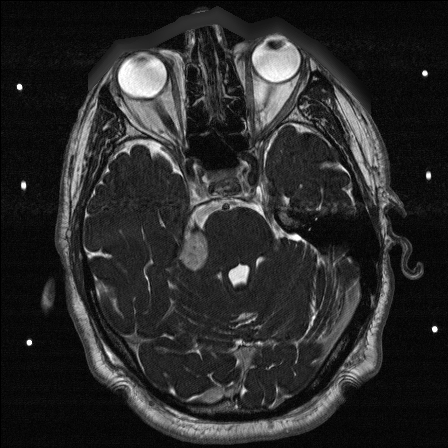
58-year-old male patient. Axial 1.5 T MRI through the skull base and posterior fossa, done to plan Gamma Knife treatment; right side of the patient on the left.
Thin-slice T2-weighted CISS image, slice 29/80 from the bottom; slice spacing 1.5 mm.
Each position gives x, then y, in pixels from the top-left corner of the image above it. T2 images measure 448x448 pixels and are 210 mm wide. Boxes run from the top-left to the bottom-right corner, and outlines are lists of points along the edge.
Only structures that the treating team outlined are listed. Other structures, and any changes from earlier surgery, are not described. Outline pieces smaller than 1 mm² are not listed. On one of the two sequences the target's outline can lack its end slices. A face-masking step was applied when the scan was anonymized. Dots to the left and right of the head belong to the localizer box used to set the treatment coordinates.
Right vestibular schwannoma: box left=180, top=231, right=208, bottom=271. It measures 19 x 13 mm on this slice (longest diameter and the width at right angles to it). It is darker than the cerebrospinal fluid.
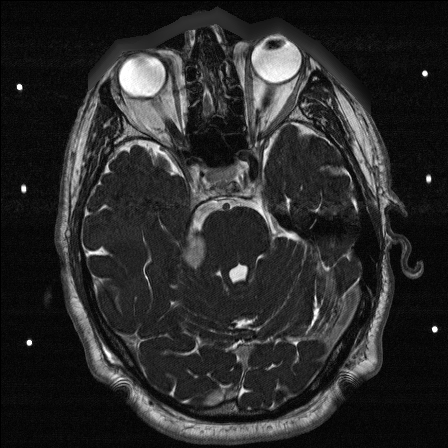
Slice 30 of 80, thin-slice T2-weighted CISS.
The tumor on this image: box left=182, top=235, right=206, bottom=268. It measures 16 x 11 mm on this slice (longest diameter and the width at right angles to it). It is darker than the cerebrospinal fluid.
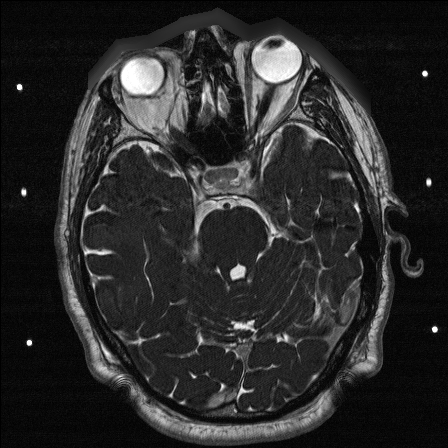
Slice 31 of 80, thin-slice T2-weighted CISS.
The tumor on this image: box left=185, top=243, right=200, bottom=263. It measures 10 x 6.8 mm on this slice (longest diameter and the width at right angles to it).
These levels pass through the upper part of a right vestibular schwannoma that spans 24 mm from bottom to top.